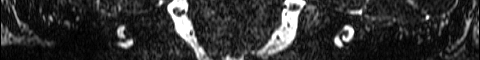
Coronal MRI of the internal auditory canals at 3 T in a woman, from routine clinical care. The patient's right is on the left of the image.
High-resolution T2-weighted (DRIVE), slice 14 of 50 (counted from the front, 0.4 mm apart).
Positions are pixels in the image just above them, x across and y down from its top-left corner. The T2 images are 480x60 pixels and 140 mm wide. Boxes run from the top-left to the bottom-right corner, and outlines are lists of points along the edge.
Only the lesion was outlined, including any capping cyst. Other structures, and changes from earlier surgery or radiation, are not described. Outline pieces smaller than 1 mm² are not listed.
Right vestibular schwannoma (acoustic neuroma): box (x1=125 y1=31 x2=137 y2=37). On this slice it is 3.6 mm along its longest axis and 2 mm across.
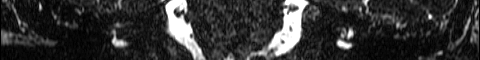
Slice 17 of 50.
Tumor: box (x1=120 y1=22 x2=149 y2=37). On this slice it is 8.8 mm along its longest axis and 4.5 mm across.
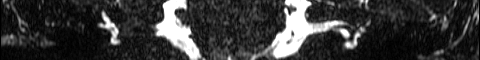
Slice 20 of 50.
Tumor: box (x1=119 y1=16 x2=154 y2=37). On this slice it is 11 mm along its longest axis and 6.9 mm across. It is darker than the cerebrospinal fluid.
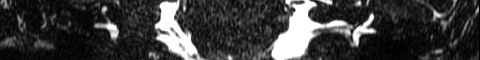
Slice 23 of 50.
Tumor: box (x1=121 y1=16 x2=155 y2=37). On this slice it is 10 mm along its longest axis and 7 mm across.
Largest coronal size 11 x 6.9 mm, anteroposterior extent 8 mm, volume 0.19 cm³ (from the outlines on all slices).